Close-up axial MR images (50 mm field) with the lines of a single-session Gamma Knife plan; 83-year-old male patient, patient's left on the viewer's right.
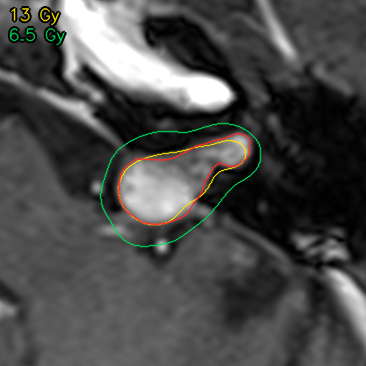
Post-gadolinium T1-weighted, lower part of the target.
Findings:
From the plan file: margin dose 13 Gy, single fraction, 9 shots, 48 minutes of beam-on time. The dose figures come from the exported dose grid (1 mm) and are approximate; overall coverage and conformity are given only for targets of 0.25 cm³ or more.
The red line is the outline of the target, a left vestibular schwannoma (acoustic neuroma). The yellow line is the prescription isodose, 13 Gy, and the green line is half of it, 6.5 Gy. The prescription line covers about 92% of the target on this slice.
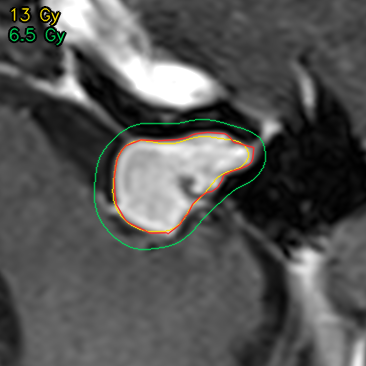
Post-gadolinium T1-weighted, largest cross-section of the target.
The prescription line covers about 94% of the target on this slice.
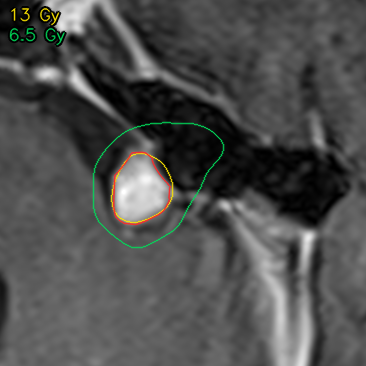
Post-gadolinium T1-weighted, upper part of the target.
The prescription line covers about 97% of the target on this slice.
Summary:
The 13 Gy line is the 47% isodose (maximum about 28 Gy). It encloses 0.98 cm³ and covers about 94% of the 0.96 cm³ target, with selectivity near 0.93, a Paddick index near 0.88 and a gradient index near 2.6.